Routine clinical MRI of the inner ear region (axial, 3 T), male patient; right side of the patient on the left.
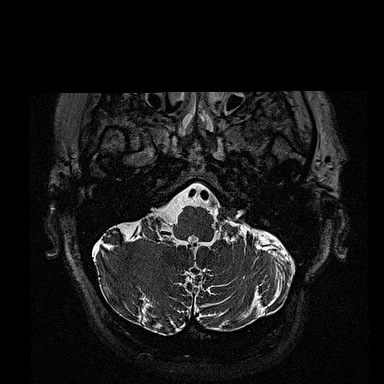
T2-weighted 3D SPACE image, slice 13/60 from the bottom; slice spacing 0.5 mm.
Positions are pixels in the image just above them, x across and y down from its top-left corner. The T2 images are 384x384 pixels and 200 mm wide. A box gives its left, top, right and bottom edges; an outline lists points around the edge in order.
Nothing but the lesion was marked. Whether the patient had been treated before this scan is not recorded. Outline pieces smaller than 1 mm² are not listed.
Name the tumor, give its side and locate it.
There is a left-sided acoustic neuroma (vestibular schwannoma), box (x1=218 y1=208 x2=236 y2=221). It measures 11 x 7.9 mm on this slice (longest diameter and the width at right angles to it). Its signal is lower than that of CSF on this sequence.
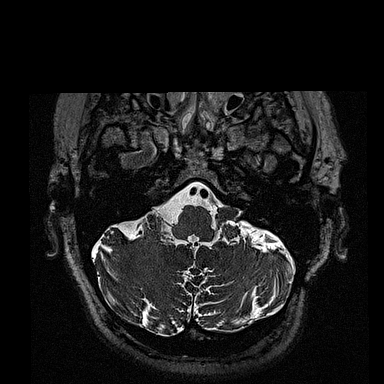
1 mm higher: slice 15/60.
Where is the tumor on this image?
The tumor on this image: box (x1=216 y1=208 x2=238 y2=222). It measures 12 x 7.5 mm on this slice (longest diameter and the width at right angles to it).
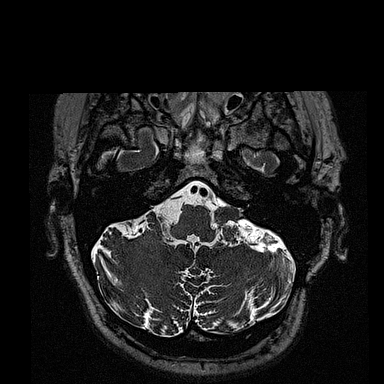
1 mm higher: slice 17/60.
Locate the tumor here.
The tumor on this image: box (x1=215 y1=207 x2=239 y2=226). It measures 14 x 9.8 mm on this slice (longest diameter and the width at right angles to it).
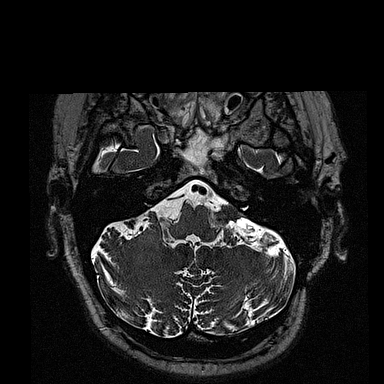
1 mm higher: slice 19/60.
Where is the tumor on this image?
The tumor on this image: box (x1=217 y1=206 x2=239 y2=224). It measures 12 x 9.3 mm on this slice (longest diameter and the width at right angles to it). Its signal is lower than that of CSF on this sequence.
These levels pass through the lower part of the tumor, which is 21 mm tall in all.